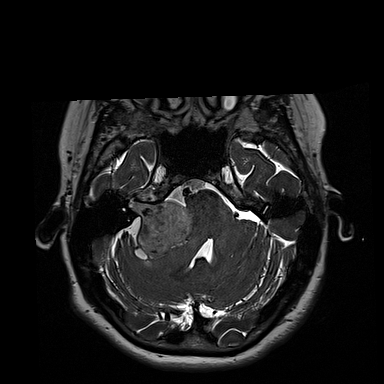
Routine clinical MRI of the inner ear region (axial, 3 T), female patient; right side of the patient on the left.
High-resolution T2-weighted (SPACE), slice 51 of 88 (counted upward, 0.5 mm apart).
FINDINGS:
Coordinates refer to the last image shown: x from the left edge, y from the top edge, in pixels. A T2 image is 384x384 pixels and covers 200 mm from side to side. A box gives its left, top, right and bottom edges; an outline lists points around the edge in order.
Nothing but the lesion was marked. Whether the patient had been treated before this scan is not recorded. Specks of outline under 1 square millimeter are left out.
Vestibular schwannoma on the right, outline (133 202), (132 209), (138 216), (131 222), (130 230), (135 233), (139 245), (134 250), (134 256), (143 260), (156 258), (179 246), (192 234), (192 214), (189 208), (178 202), (166 201), (156 205). On this slice it is 38 mm along its longest axis and 33 mm across. Its signal is lower than that of CSF on this sequence.
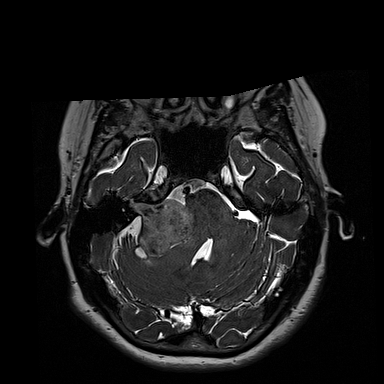
Slice 53 of 88.
Schwannoma, outline (188 207), (174 199), (164 199), (158 205), (134 204), (134 211), (139 217), (134 220), (133 228), (140 233), (136 255), (140 258), (162 255), (169 250), (172 242), (185 238), (193 229), (192 213). On this slice it is 37 mm along its longest axis and 31 mm across.
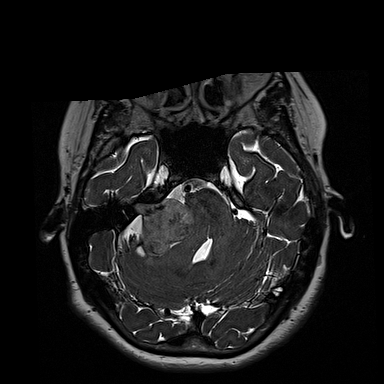
Slice 55 of 88.
Schwannoma, outline (192 210), (173 199), (165 199), (158 204), (137 203), (134 209), (140 213), (140 218), (132 226), (144 241), (143 247), (136 249), (138 255), (165 255), (172 243), (189 237), (195 224). On this slice it is 36 mm along its longest axis and 31 mm across.
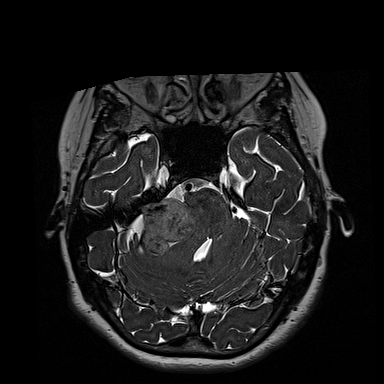
Slice 57 of 88.
Schwannoma, outline (194 211), (173 198), (144 205), (142 214), (133 223), (133 229), (144 234), (143 246), (139 246), (138 251), (141 254), (146 250), (160 255), (166 251), (168 241), (184 241), (190 238), (196 228). On this slice it is 36 mm along its longest axis and 28 mm across.
Impression:
Right vestibular schwannoma, 38 x 33 mm at its widest on T2, 34 mm craniocaudally; volume 15.5 cm³.